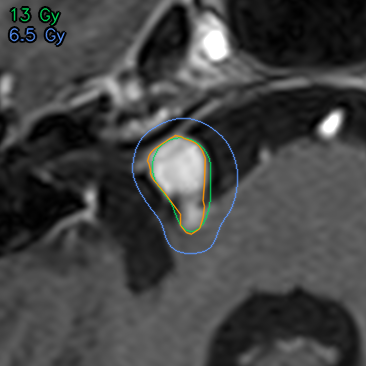
Gamma Knife treatment plan for a 43-year-old female patient, shown on enlarged axial MRI (50 mm across). The patient's right is on the left of the image.
Post-gadolinium T1-weighted, lower part of the target.
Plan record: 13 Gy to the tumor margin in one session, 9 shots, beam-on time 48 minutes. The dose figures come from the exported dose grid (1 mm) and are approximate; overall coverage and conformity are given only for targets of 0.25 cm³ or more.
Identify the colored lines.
A right vestibular schwannoma is outlined in orange. The prescription dose of 13 Gy is drawn in green and the 6.5 Gy isodose in blue. The prescription line covers about 96% of the target on this slice.
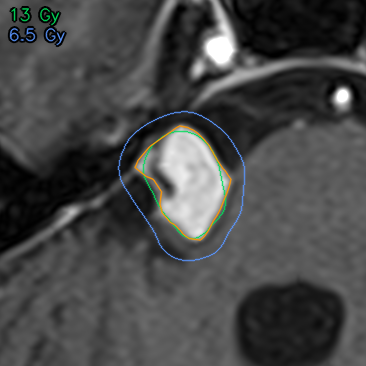
Post-gadolinium T1-weighted, largest cross-section of the target.
The prescription line covers about 94% of the target on this slice.
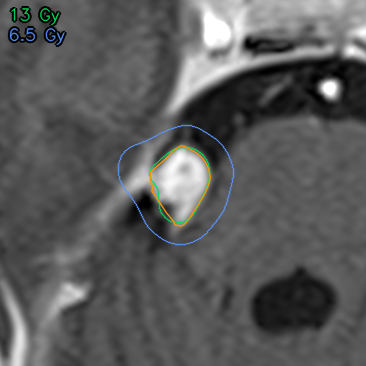
Post-gadolinium T1-weighted, upper part of the target.
The prescription line covers about 97% of the target on this slice.
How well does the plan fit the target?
The target volume is 1.1 cm³ and the prescription isodose volume is 1.1 cm³. Coverage is about 94% and selectivity about 0.90, for a Paddick conformity index of about 0.84. The gradient index is about 2.7. The maximum dose is about 25 Gy, so the prescription falls on the 53% isodose.